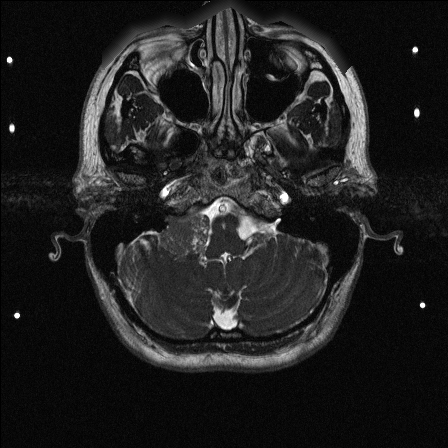
37-year-old woman. Axial 1.5 T MRI through the skull base and posterior fossa, done to plan Gamma Knife treatment; right side of the patient on the left.
Slice 21 of 80, heavily T2-weighted 3D CISS (1.5 mm spacing, numbered from below).
Findings:
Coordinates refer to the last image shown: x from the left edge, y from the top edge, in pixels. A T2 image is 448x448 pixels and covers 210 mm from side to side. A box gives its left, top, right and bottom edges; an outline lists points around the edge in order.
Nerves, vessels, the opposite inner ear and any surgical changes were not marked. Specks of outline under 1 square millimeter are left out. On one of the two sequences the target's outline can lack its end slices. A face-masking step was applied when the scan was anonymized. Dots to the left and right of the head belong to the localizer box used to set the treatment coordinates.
On the patient's right side there is a vestibular schwannoma: outline (x=208, y=219), (x=206, y=242), (x=203, y=247), (x=195, y=253), (x=185, y=257), (x=180, y=256), (x=161, y=244), (x=161, y=232), (x=163, y=230), (x=169, y=229), (x=170, y=225), (x=166, y=219), (x=167, y=217), (x=181, y=218), (x=201, y=215). It measures 25 x 21 mm on this slice (longest diameter and the width at right angles to it). Compared with the bright fluid it appears gray.
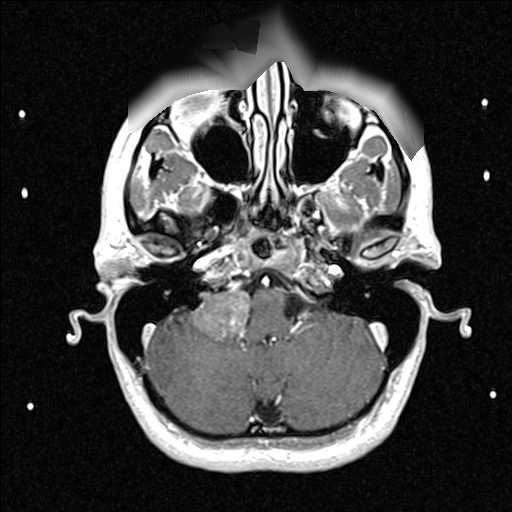
Post-gadolinium T1-weighted image at about the same level (slice 36 of 120).
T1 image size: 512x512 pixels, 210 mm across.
Schwannoma, outline (x=201, y=293), (x=217, y=293), (x=241, y=290), (x=248, y=293), (x=249, y=307), (x=243, y=328), (x=234, y=336), (x=222, y=339), (x=215, y=338), (x=194, y=324), (x=193, y=319), (x=196, y=309), (x=204, y=307), (x=205, y=303), (x=199, y=295). It measures 26 x 22 mm on this slice (longest diameter and the width at right angles to it). It enhances strongly and fairly evenly.
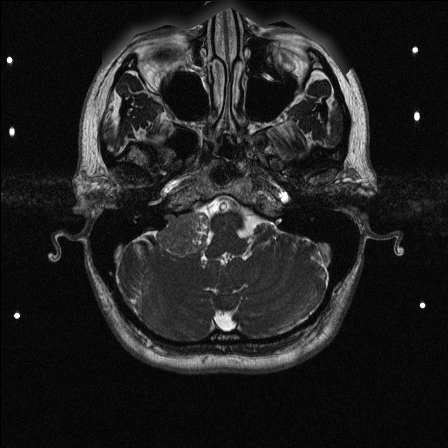
Next slice up, heavily T2-weighted 3D CISS (22 of 80).
Schwannoma, outline (x=208, y=219), (x=210, y=226), (x=205, y=243), (x=194, y=253), (x=185, y=256), (x=176, y=255), (x=159, y=244), (x=159, y=233), (x=170, y=224), (x=164, y=217), (x=198, y=214), (x=205, y=215). It measures 26 x 21 mm on this slice (longest diameter and the width at right angles to it).
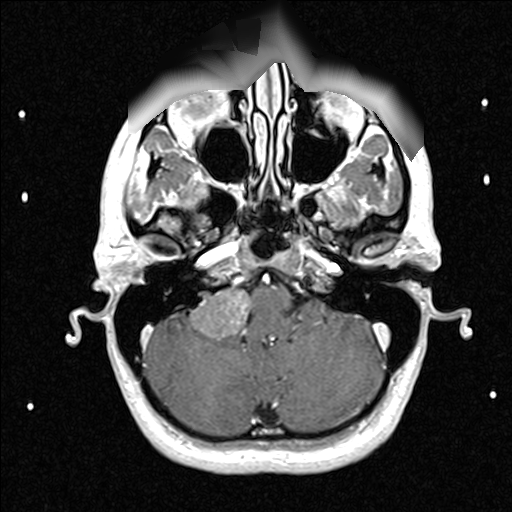
Post-gadolinium T1-weighted image at about the same level (slice 37 of 120).
Schwannoma, outline (x=198, y=294), (x=202, y=292), (x=210, y=293), (x=226, y=290), (x=244, y=291), (x=250, y=303), (x=245, y=324), (x=239, y=330), (x=222, y=338), (x=210, y=337), (x=194, y=328), (x=191, y=320), (x=191, y=312), (x=206, y=302), (x=206, y=299). It measures 26 x 21 mm on this slice (longest diameter and the width at right angles to it). It enhances strongly and fairly evenly.
Summary:
Right vestibular schwannoma, 26 x 21 mm at its widest on T1, 24 mm craniocaudally; volume 5.6 cm³.